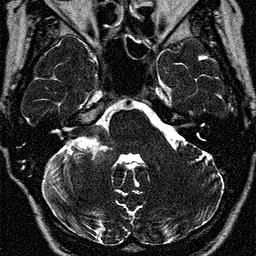
Routine MRI of the internal auditory meatuses and cerebellopontine angles, axial plane, 1 T, woman. The patient's left is on the viewer's right.
T2-weighted image, slice 19/36 from the bottom; slice spacing 0.7 mm.
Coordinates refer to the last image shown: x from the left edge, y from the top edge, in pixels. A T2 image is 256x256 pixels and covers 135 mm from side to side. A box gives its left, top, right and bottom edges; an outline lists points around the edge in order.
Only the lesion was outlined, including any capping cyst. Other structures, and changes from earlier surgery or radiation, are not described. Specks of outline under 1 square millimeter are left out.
There is a right-sided vestibular schwannoma (acoustic neuroma), outline (71,131), (71,134), (75,136), (87,137), (91,140), (98,140), (106,148), (112,148), (115,145), (115,139), (111,137), (104,130), (104,128), (102,128), (99,125), (77,127), (76,129). On this slice it is 24 mm along its longest axis and 10 mm across. It is darker than the cerebrospinal fluid.
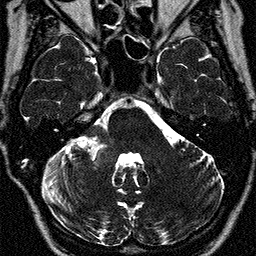
Slice 21 of 36, 1.4 mm higher.
Tumor: box (x1=85 y1=126 x2=109 y2=144). On this slice it is 13 mm along its longest axis and 8.9 mm across. Its signal is lower than that of CSF on this sequence.
These levels pass through the upper part of the tumor, which is 15 mm tall in all.